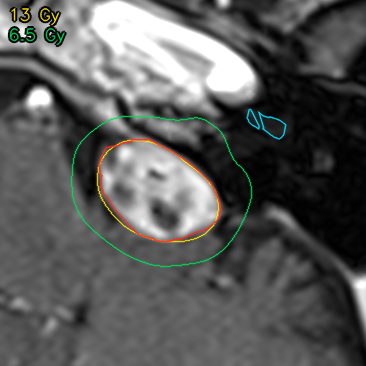
Gamma Knife treatment plan for a 61-year-old male patient, shown on enlarged axial MRI (50 mm across). The patient's right is on the left of the image.
Contrast-enhanced T1-weighted 3D gradient-echo, lower part of the target.
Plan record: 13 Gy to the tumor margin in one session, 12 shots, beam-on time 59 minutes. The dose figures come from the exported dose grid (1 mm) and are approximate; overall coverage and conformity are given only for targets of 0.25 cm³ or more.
A left vestibular schwannoma (acoustic neuroma) is outlined in red. The prescription dose of 13 Gy is drawn in yellow and the 6.5 Gy isodose in green. Cyan: the left cochlea. Here practically all of the target lies within the prescription isodose. On this slice the 6.5 Gy line does not reach the cochlea.
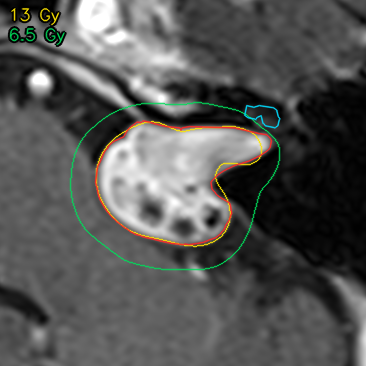
Contrast-enhanced T1-weighted 3D gradient-echo, largest cross-section of the target.
The prescription line covers about 97% of the target on this slice.
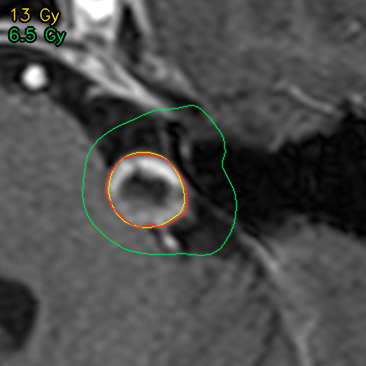
Upper level, contrast-enhanced T1-weighted 3D gradient-echo.
The prescription line covers about 95% of the target on this slice.
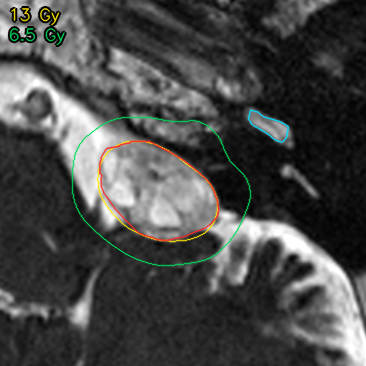
Cochlear level, high-resolution T2-weighted (CISS).
Here practically all of the target lies within the prescription isodose. On this slice the 6.5 Gy line does not reach the cochlea.
The 13 Gy line is the 44% isodose (maximum about 29 Gy). It encloses 2.4 cm³ and covers about 96% of the 2.4 cm³ target, with selectivity near 0.94, a Paddick index near 0.90 and a gradient index near 2.6.
Over all its slices, the cochlea receives a mean dose of about 3.3 Gy and a maximum of about 6.9 Gy.